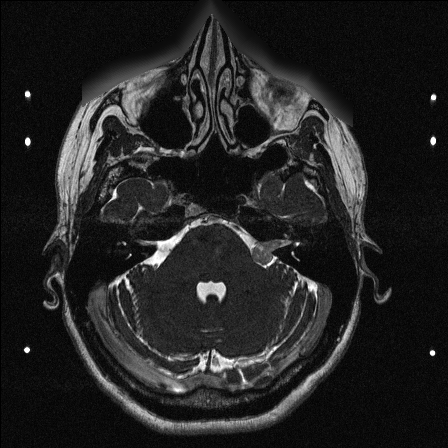
Axial MRI of the head at 1.5 T in a 63-year-old woman, acquired for Gamma Knife radiosurgery planning. The patient's right is on the left of the image.
CISS, slice 34 of 80 (counted upward, 1 mm apart).
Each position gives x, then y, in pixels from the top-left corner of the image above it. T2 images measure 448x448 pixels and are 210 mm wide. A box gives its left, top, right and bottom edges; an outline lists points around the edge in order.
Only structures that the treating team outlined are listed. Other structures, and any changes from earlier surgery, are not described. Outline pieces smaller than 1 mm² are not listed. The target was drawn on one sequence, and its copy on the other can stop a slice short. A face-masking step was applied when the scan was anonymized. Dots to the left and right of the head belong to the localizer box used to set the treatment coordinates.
Vestibular schwannoma on the left, outline (281,242), (279,246), (271,252), (273,254), (272,258), (268,263), (264,265), (255,261), (253,250), (257,244), (260,242), (273,240). Longest in-plane diameter 15 mm, perpendicular width 10 mm. Compared with the bright fluid it appears gray.
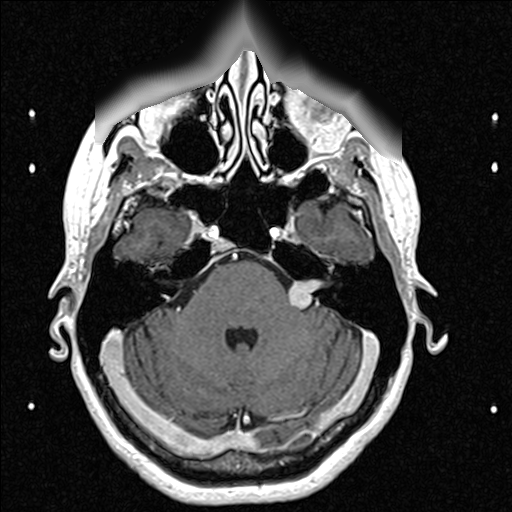
The matching contrast-enhanced T1-weighted 3D gradient-echo slice (44 of 160).
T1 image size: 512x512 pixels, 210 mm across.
The tumor on this image: outline (321,282), (319,288), (310,294), (312,297), (311,301), (306,307), (301,309), (291,305), (289,292), (292,287), (295,283), (312,280). Longest in-plane diameter 15 mm, perpendicular width 10 mm. The lesion enhances fairly homogeneously.
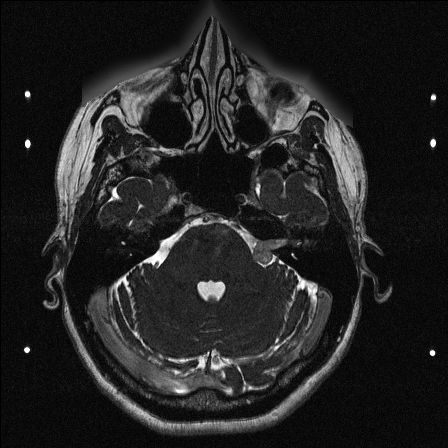
Next slice up, CISS (35 of 80).
The tumor on this image: outline (279,242), (278,246), (271,250), (272,255), (271,260), (266,264), (263,264), (255,261), (254,249), (257,242), (261,240), (272,240). Longest in-plane diameter 14 mm, perpendicular width 11 mm.
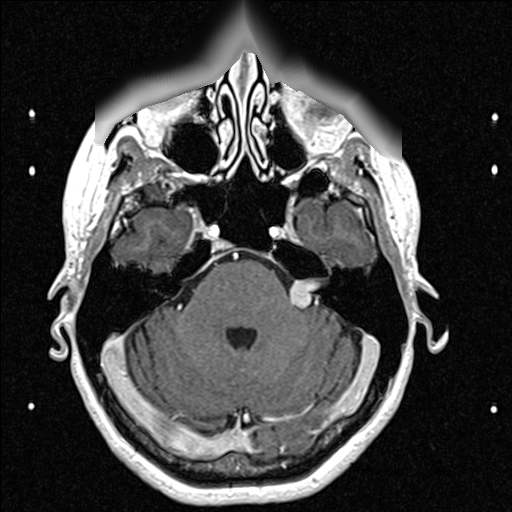
The matching contrast-enhanced T1-weighted 3D gradient-echo slice (45 of 160).
The tumor on this image: outline (314,281), (319,283), (318,288), (309,292), (311,298), (310,304), (304,308), (292,304), (290,291), (294,283), (299,281). Longest in-plane diameter 14 mm, perpendicular width 11 mm.
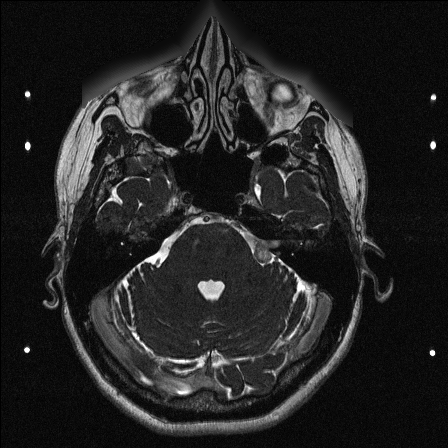
Next slice up, CISS (36 of 80).
The tumor on this image: outline (273,242), (274,245), (268,249), (271,252), (271,258), (269,261), (264,263), (258,261), (255,256), (255,250), (256,246), (258,242), (264,240). Longest in-plane diameter 12 mm, perpendicular width 9.4 mm.
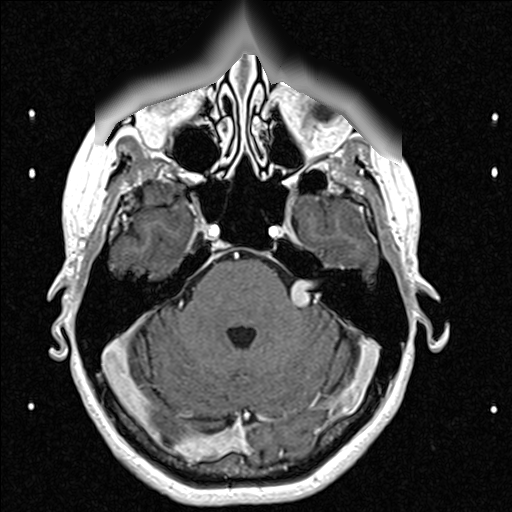
The matching contrast-enhanced T1-weighted 3D gradient-echo slice (46 of 160).
The tumor on this image: outline (301,280), (311,282), (312,283), (312,287), (306,290), (309,294), (309,301), (306,305), (301,307), (294,304), (291,297), (292,287), (297,282). Longest in-plane diameter 12 mm, perpendicular width 9.4 mm. The lesion enhances fairly homogeneously.
Left vestibular schwannoma, 15 x 10 mm at its widest on T1, 10 mm craniocaudally; volume 0.56 cm³.